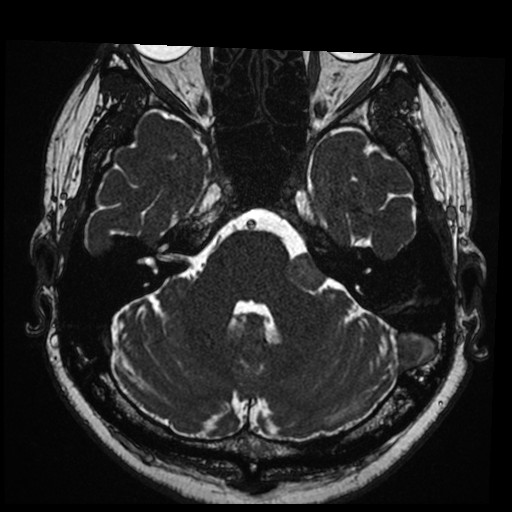
Axial 1.5 T MRI through the temporal bones and posterior fossa of a man; standard radiological display.
Heavily T2-weighted 3D FIESTA, slice 66 of 116 (counted upward, 0.5 mm apart).
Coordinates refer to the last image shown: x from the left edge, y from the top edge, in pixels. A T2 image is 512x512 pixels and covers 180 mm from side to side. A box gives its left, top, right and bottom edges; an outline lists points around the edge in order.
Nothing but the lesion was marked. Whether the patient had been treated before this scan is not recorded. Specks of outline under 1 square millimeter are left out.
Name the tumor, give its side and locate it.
There is a left-sided vestibular schwannoma, outline (300 253), (288 264), (288 276), (292 282), (299 288), (302 288), (305 291), (314 291), (320 288), (326 282), (327 277), (325 275), (322 275), (314 267), (314 264), (308 256), (308 253). Longest in-plane diameter 15 mm, perpendicular width 13 mm. It is darker than the cerebrospinal fluid.
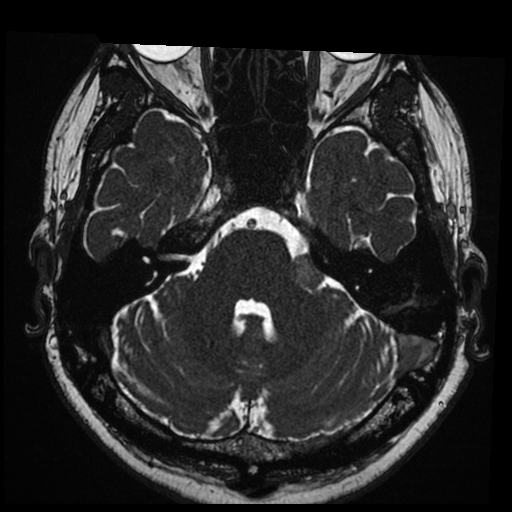
Slice 68 of 116, 1 mm higher.
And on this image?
Tumor: outline (297 255), (294 259), (294 266), (293 266), (294 279), (302 288), (316 289), (318 285), (323 281), (324 276), (318 272), (318 270), (310 260), (310 257), (306 253). Longest in-plane diameter 14 mm, perpendicular width 9.7 mm.
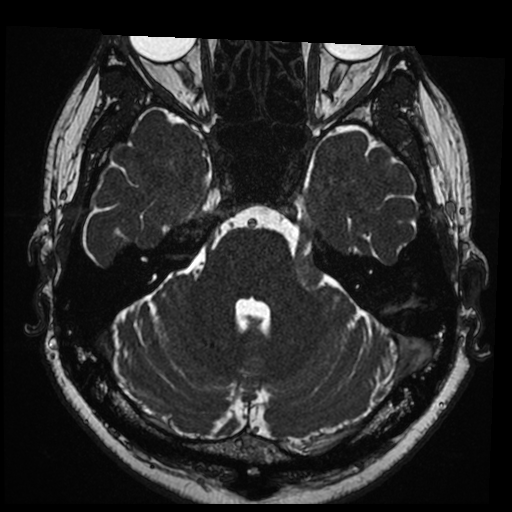
Slice 70 of 116, 1 mm higher.
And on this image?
Tumor: outline (304 258), (300 261), (300 273), (302 275), (302 279), (308 287), (316 287), (321 281), (322 273), (312 265), (311 258). Longest in-plane diameter 11 mm, perpendicular width 7.2 mm.
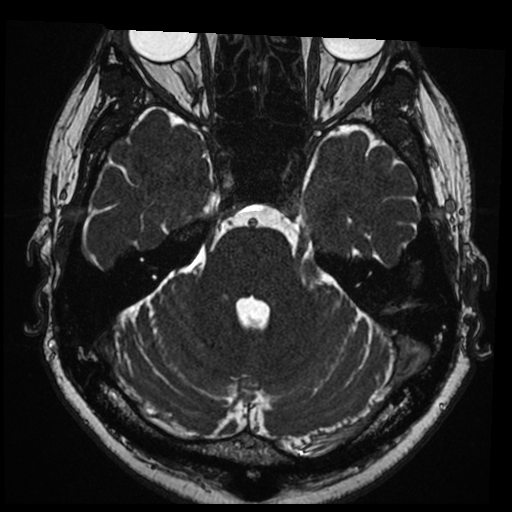
Slice 72 of 116, 1 mm higher.
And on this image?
Tumor: box {"x1": 304, "y1": 261, "x2": 317, "y2": 280}. Longest in-plane diameter 7.5 mm, perpendicular width 5 mm.
These levels pass through the upper part of a left vestibular schwannoma that spans 16 mm from bottom to top.